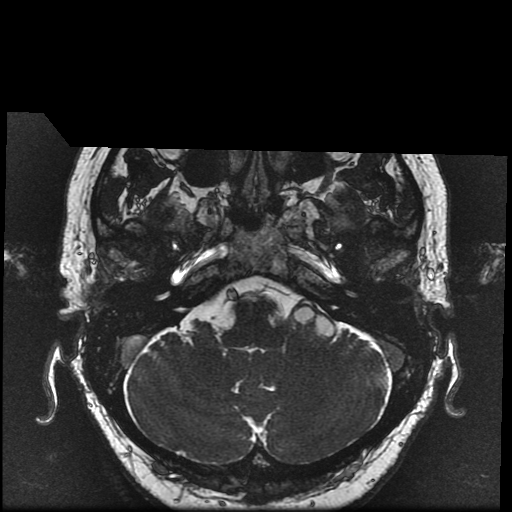
Axial MRI of the internal auditory canals at 1.5 T in a female patient, from routine clinical care. The patient's right is on the left of the image.
High-resolution T2-weighted (FIESTA) image, slice 17/64 from the bottom; slice spacing 0.5 mm.
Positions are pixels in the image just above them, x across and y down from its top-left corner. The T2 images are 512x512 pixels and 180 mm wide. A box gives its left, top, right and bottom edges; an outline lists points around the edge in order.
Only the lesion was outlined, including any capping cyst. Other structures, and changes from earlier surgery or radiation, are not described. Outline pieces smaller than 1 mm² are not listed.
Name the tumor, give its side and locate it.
Vestibular schwannoma on the left, box {"x1": 288, "y1": 303, "x2": 337, "y2": 343}. Longest in-plane diameter 18 mm, perpendicular width 12 mm. It is darker than the cerebrospinal fluid.
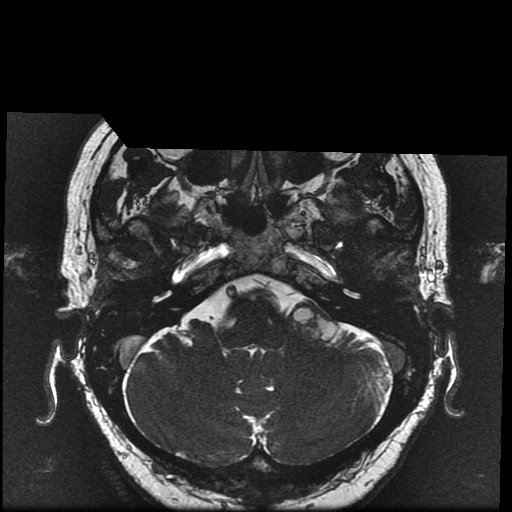
Slice 19 of 64.
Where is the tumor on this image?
Schwannoma, box {"x1": 289, "y1": 300, "x2": 339, "y2": 344}. Longest in-plane diameter 19 mm, perpendicular width 15 mm. Compared with the bright fluid it appears gray.
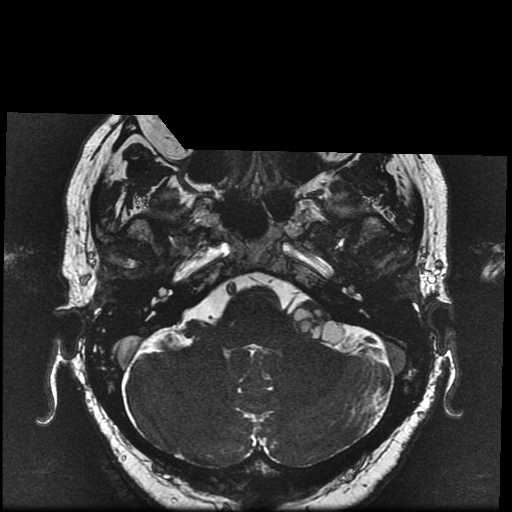
Slice 21 of 64.
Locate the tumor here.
Schwannoma, box {"x1": 292, "y1": 299, "x2": 346, "y2": 346}. Longest in-plane diameter 21 mm, perpendicular width 14 mm.
These levels pass through the lower part of a left vestibular schwannoma that spans 23 mm from bottom to top.